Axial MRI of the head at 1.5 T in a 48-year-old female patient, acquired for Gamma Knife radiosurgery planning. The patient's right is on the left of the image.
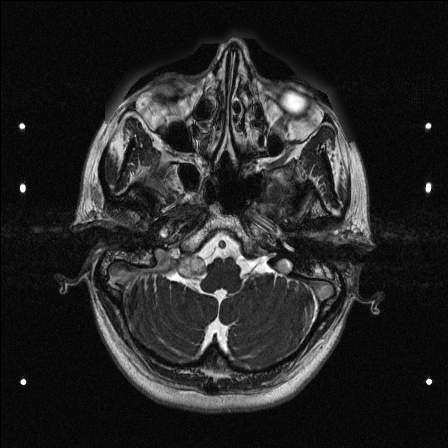
Slice 24 of 80, thin-slice T2-weighted CISS (1.5 mm spacing, numbered from below).
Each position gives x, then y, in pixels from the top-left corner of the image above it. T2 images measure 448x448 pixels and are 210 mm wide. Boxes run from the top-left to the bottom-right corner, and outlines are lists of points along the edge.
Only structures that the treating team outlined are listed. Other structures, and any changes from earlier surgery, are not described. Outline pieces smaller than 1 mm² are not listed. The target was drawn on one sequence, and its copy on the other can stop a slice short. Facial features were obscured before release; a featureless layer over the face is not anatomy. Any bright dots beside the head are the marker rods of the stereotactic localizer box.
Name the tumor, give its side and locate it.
Right vestibular schwannoma: box left=175, top=255, right=206, bottom=278. It measures 14 x 11 mm on this slice (longest diameter and the width at right angles to it). Compared with the bright fluid it appears gray.
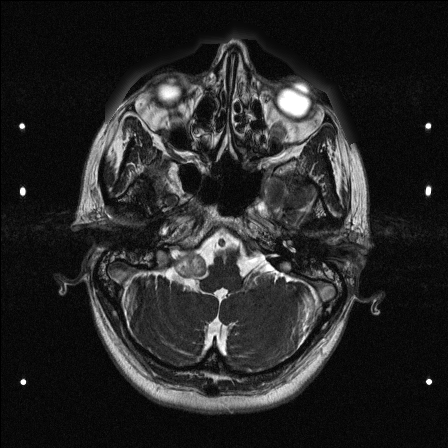
Next slice up, thin-slice T2-weighted CISS (25 of 80).
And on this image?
The tumor on this image: box left=174, top=253, right=207, bottom=279. It measures 15 x 12 mm on this slice (longest diameter and the width at right angles to it). It is darker than the cerebrospinal fluid.
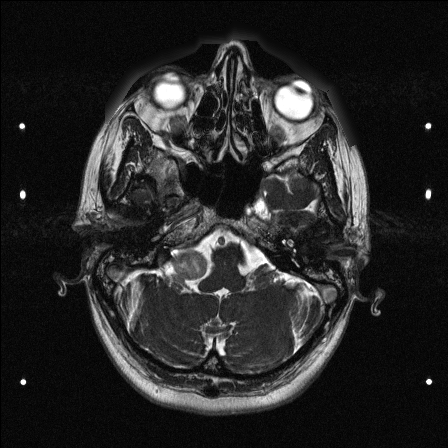
Next slice up, thin-slice T2-weighted CISS (26 of 80).
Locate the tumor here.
The tumor on this image: box left=173, top=250, right=207, bottom=281. It measures 17 x 15 mm on this slice (longest diameter and the width at right angles to it).
These levels pass through the lower part of a right vestibular schwannoma that spans 32 mm from bottom to top.